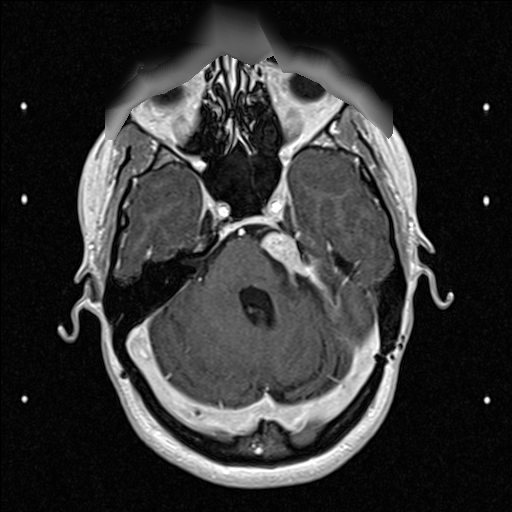
MRI through the posterior fossa, axial plane, 1.5 T. 27-year-old female patient; planning study for stereotactic radiosurgery. Anterior is up and the patient's left is on the viewer's right.
T1-weighted with contrast, slice 47 of 120 (counted upward, 1.5 mm apart).
Findings:
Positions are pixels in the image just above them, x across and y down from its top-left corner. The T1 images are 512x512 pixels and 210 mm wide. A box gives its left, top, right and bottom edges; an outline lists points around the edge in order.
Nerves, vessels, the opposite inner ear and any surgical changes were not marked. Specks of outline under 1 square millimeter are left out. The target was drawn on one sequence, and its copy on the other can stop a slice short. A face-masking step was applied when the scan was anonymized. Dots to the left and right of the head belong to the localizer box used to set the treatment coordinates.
There is a left-sided acoustic neuroma (vestibular schwannoma), outline (308,276), (302,275), (299,272), (291,271), (284,263), (273,258), (261,244), (264,238), (272,232), (284,234), (291,237), (296,244), (301,261), (307,269). On this slice it is 24 mm along its longest axis and 11 mm across. The lesion enhances fairly homogeneously.
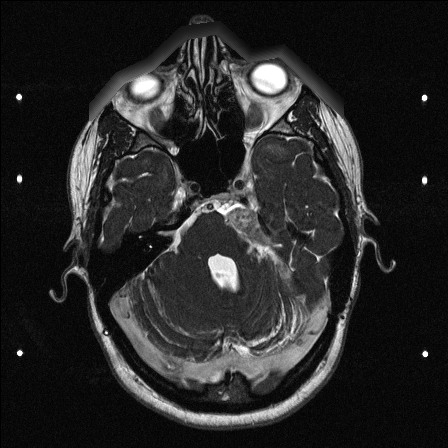
CISS image at about the same level (slice 32 of 80).
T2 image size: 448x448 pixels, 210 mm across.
The tumor on this image: outline (268,247), (265,247), (260,243), (253,242), (247,235), (238,229), (227,218), (230,213), (237,208), (253,211), (257,216), (262,232), (267,239). On this slice it is 24 mm along its longest axis and 11 mm across. Its signal is lower than that of CSF on this sequence.
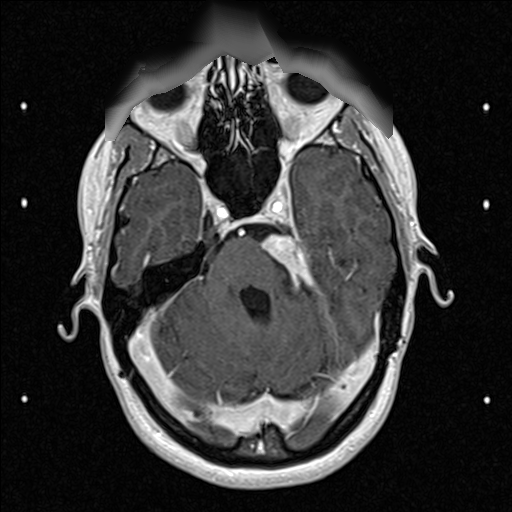
Slice 48 of 120, T1-weighted with contrast.
The tumor on this image: outline (306,280), (302,280), (291,272), (283,264), (262,249), (261,244), (272,235), (291,236), (294,240), (297,253), (307,275). On this slice it is 24 mm along its longest axis and 11 mm across.
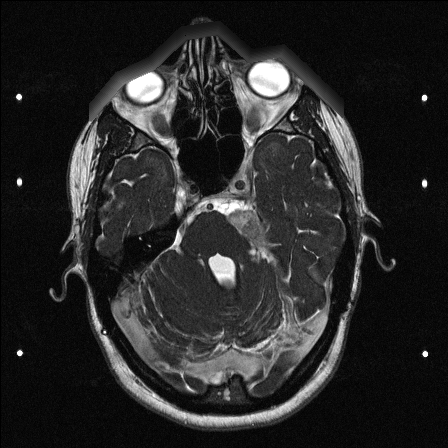
CISS image at about the same level (slice 33 of 80).
The tumor on this image: outline (266,250), (263,250), (254,243), (247,236), (229,222), (227,217), (236,210), (253,211), (255,214), (258,224), (264,238). On this slice it is 24 mm along its longest axis and 11 mm across. It is darker than the cerebrospinal fluid.
Summary:
These levels pass through the upper part of a left acoustic neuroma (vestibular schwannoma) that spans 22 mm from bottom to top.